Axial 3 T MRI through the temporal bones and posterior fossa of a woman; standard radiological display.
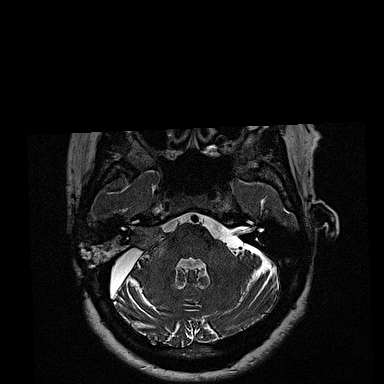
Slice 30 of 56, T2-weighted 3D SPACE (0.5 mm spacing, numbered from below).
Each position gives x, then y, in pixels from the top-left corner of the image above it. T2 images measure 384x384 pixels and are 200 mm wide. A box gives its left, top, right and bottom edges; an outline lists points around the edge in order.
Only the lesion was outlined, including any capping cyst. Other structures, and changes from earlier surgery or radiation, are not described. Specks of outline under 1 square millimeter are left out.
Right acoustic neuroma (vestibular schwannoma): outline (159, 226), (139, 227), (136, 230), (136, 232), (132, 238), (133, 244), (140, 250), (146, 251), (146, 250), (150, 249), (159, 239), (159, 236), (160, 236), (160, 227). On this slice it is 16 mm along its longest axis and 13 mm across. Compared with the bright fluid it appears gray.
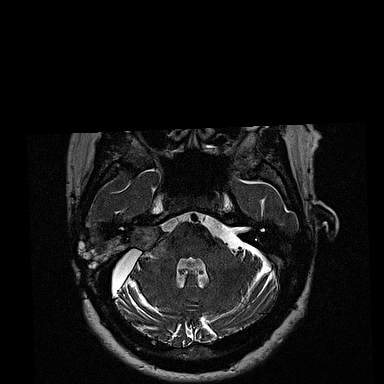
Slice 32 of 56.
Schwannoma, outline (159, 227), (141, 226), (141, 227), (136, 228), (133, 231), (133, 242), (132, 242), (133, 246), (135, 246), (138, 249), (143, 250), (143, 251), (146, 251), (146, 250), (150, 249), (159, 237), (159, 232), (160, 232). On this slice it is 17 mm along its longest axis and 13 mm across. It is darker than the cerebrospinal fluid.
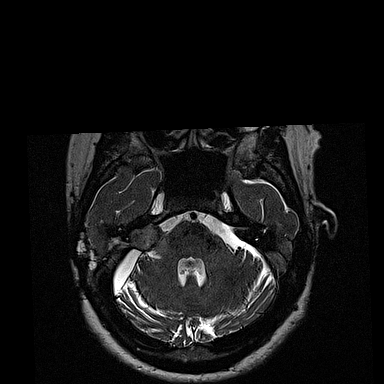
Slice 34 of 56.
Schwannoma, outline (159, 226), (157, 226), (155, 223), (149, 223), (145, 226), (142, 226), (141, 228), (134, 229), (133, 233), (131, 234), (131, 247), (137, 249), (138, 251), (149, 250), (151, 247), (154, 246), (154, 244), (158, 241), (162, 231), (159, 228). On this slice it is 18 mm along its longest axis and 13 mm across. Its signal is lower than that of CSF on this sequence.
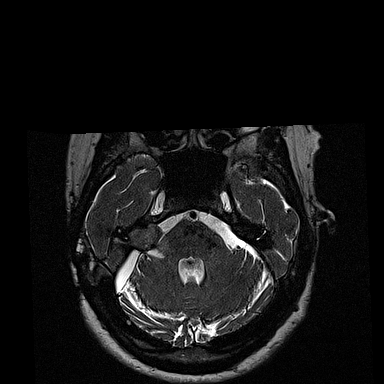
Slice 36 of 56.
Schwannoma, outline (157, 225), (151, 224), (147, 228), (144, 228), (144, 229), (134, 229), (134, 231), (132, 231), (129, 235), (129, 241), (131, 245), (138, 251), (147, 251), (147, 249), (149, 249), (151, 246), (157, 243), (159, 239), (163, 236), (162, 230). On this slice it is 18 mm along its longest axis and 13 mm across. Its signal is lower than that of CSF on this sequence.
The tumor is at its widest on slice 36: 18 x 13 mm. Over all slices it is 12 mm tall, with a volume of 1.2 cm³.